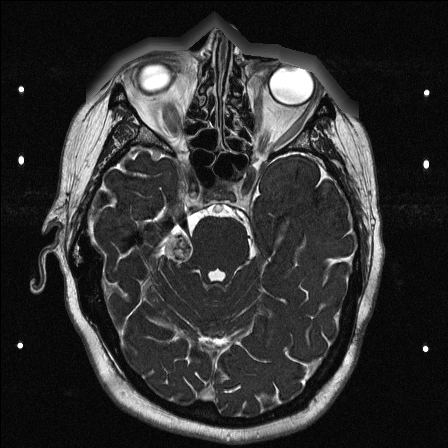
62-year-old female patient. Axial 1.5 T MRI through the skull base and posterior fossa, done to plan Gamma Knife treatment; right side of the patient on the left.
Slice 36 of 80, thin-slice T2-weighted CISS (1.5 mm spacing, numbered from below).
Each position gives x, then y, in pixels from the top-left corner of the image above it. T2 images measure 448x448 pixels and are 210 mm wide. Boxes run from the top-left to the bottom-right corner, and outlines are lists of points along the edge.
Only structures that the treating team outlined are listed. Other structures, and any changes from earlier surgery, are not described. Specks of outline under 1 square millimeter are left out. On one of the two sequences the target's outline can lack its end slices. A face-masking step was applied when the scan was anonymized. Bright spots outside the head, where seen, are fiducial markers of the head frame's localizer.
Right acoustic neuroma (vestibular schwannoma): box (x1=164 y1=231 x2=194 y2=263). On this slice it is 15 mm along its longest axis and 14 mm across. Compared with the bright fluid it appears gray.
This level passes through the upper part of the tumor, which is 22 mm tall in all.